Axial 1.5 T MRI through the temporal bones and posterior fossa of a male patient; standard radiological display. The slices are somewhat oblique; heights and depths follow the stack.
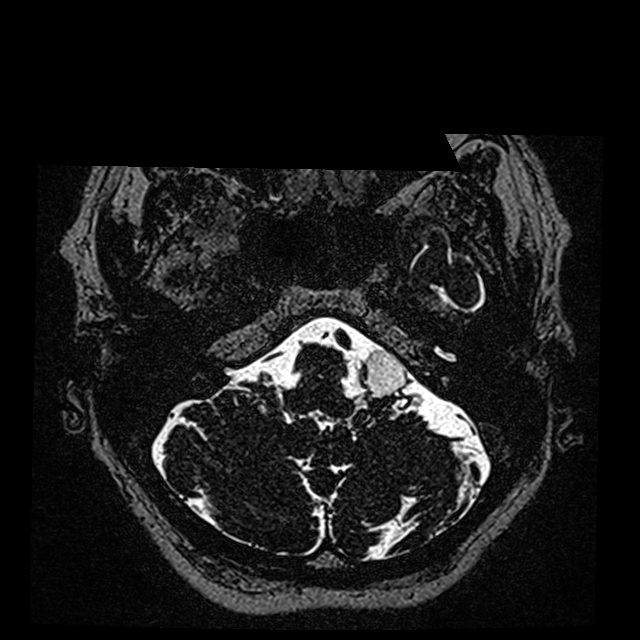
High-resolution T2-weighted (SPACE) image, slice 29/72 from the bottom; slice spacing 0.6 mm.
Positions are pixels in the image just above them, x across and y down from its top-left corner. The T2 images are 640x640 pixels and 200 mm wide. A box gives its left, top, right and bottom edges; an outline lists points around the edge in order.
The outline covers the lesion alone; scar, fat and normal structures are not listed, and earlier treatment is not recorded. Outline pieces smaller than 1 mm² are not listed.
Vestibular schwannoma (acoustic neuroma) on the left, 2 parts, box x1=363, y1=351, x2=405, y2=397; box x1=412, y1=396, x2=421, y2=404.
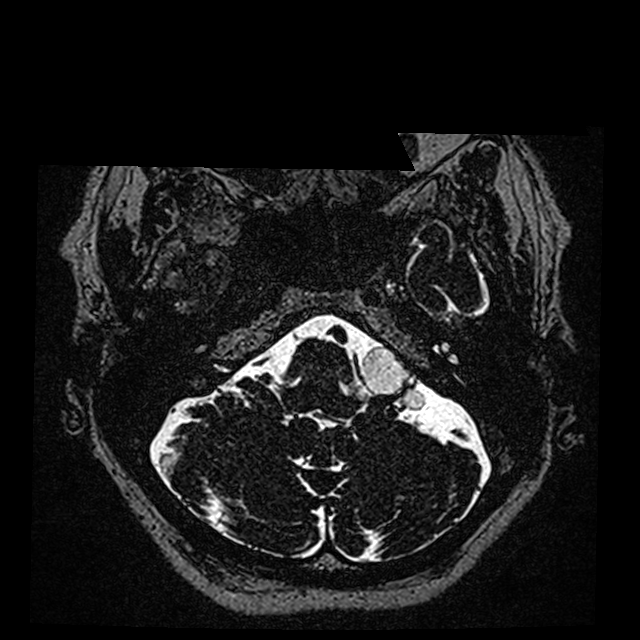
Slice 31 of 72, 1.2 mm higher.
Schwannoma, box x1=361, y1=348, x2=426, y2=411. Longest in-plane diameter 24 mm, perpendicular width 15 mm.
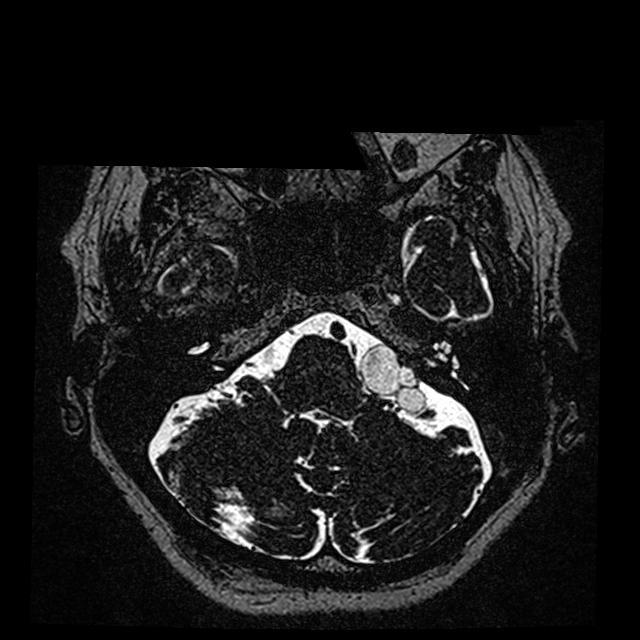
Slice 33 of 72, 1.2 mm higher.
Schwannoma, box x1=361, y1=345, x2=427, y2=414. Longest in-plane diameter 25 mm, perpendicular width 18 mm.
These levels pass through the lower part of the tumor, which is 20 mm tall in all.